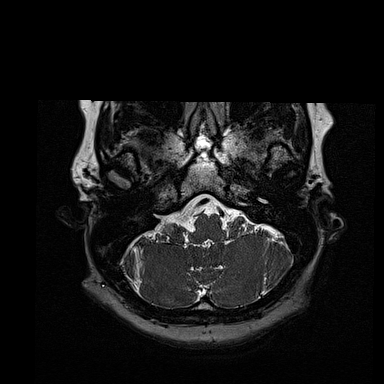
Routine clinical MRI of the inner ear region (axial, 3 T), woman; right side of the patient on the left.
Heavily T2-weighted image, slice 10/60 from the bottom; slice spacing 0.5 mm.
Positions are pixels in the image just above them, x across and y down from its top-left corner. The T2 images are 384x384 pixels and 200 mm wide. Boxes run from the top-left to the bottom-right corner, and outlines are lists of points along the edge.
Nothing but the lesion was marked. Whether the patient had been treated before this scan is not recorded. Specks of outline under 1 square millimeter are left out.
Acoustic neuroma (vestibular schwannoma) on the right, box {"left": 165, "top": 224, "right": 175, "bottom": 233}. It measures 5.8 x 5.4 mm on this slice (longest diameter and the width at right angles to it).
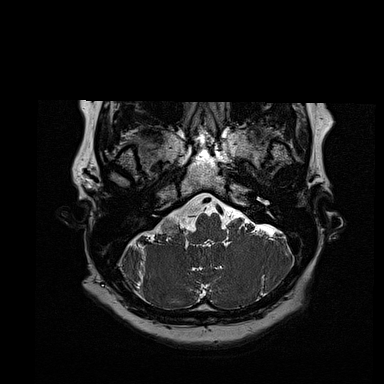
Slice 12 of 60, 1 mm higher.
Tumor: box {"left": 161, "top": 220, "right": 176, "bottom": 234}. It measures 8.5 x 7.4 mm on this slice (longest diameter and the width at right angles to it). It is darker than the cerebrospinal fluid.
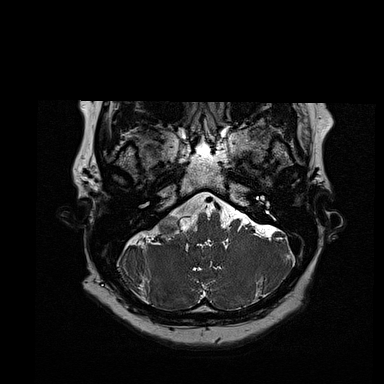
Slice 14 of 60, 1 mm higher.
Tumor: box {"left": 158, "top": 216, "right": 178, "bottom": 234}. It measures 12 x 9.7 mm on this slice (longest diameter and the width at right angles to it). Compared with the bright fluid it appears gray.
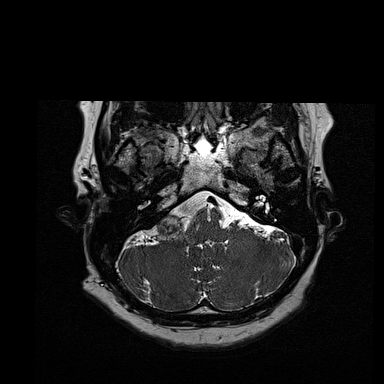
Slice 16 of 60, 1 mm higher.
Tumor: box {"left": 157, "top": 215, "right": 182, "bottom": 236}. It measures 14 x 11 mm on this slice (longest diameter and the width at right angles to it). Compared with the bright fluid it appears gray.
These levels pass through the lower part of the tumor, which is 22 mm tall in all.